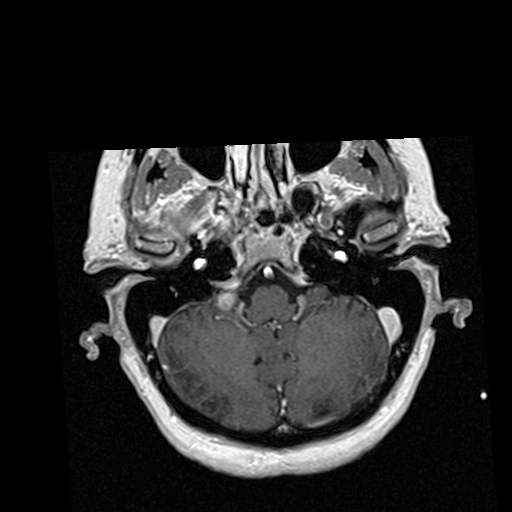
Axial 1.5 T MRI through the temporal bones and posterior fossa of a woman; standard radiological display.
Post-gadolinium T1-weighted, slice 32 of 120 (counted upward, 1.5 mm apart).
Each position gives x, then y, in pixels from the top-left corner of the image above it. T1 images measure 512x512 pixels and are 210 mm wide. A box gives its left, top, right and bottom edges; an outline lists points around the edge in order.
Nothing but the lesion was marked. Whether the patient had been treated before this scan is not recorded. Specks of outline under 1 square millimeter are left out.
There is a right-sided vestibular schwannoma, outline (225 287), (214 297), (214 301), (216 302), (216 306), (219 310), (228 312), (235 306), (235 303), (237 300), (237 294), (235 292), (231 292), (228 287). On this slice it is 10 mm along its longest axis and 9.6 mm across. It is bright after contrast. The tumor's outline begins on this slice and continues upward.
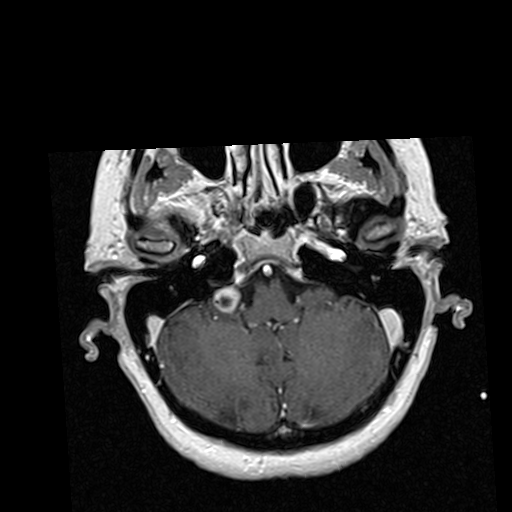
Slice 33 of 120.
Schwannoma, outline (238 287), (228 286), (223 287), (219 291), (215 291), (213 297), (213 305), (219 313), (229 315), (235 311), (241 301), (241 292). On this slice it is 13 mm along its longest axis and 11 mm across. The enhancement is patchy, and part of the lesion stays darker.
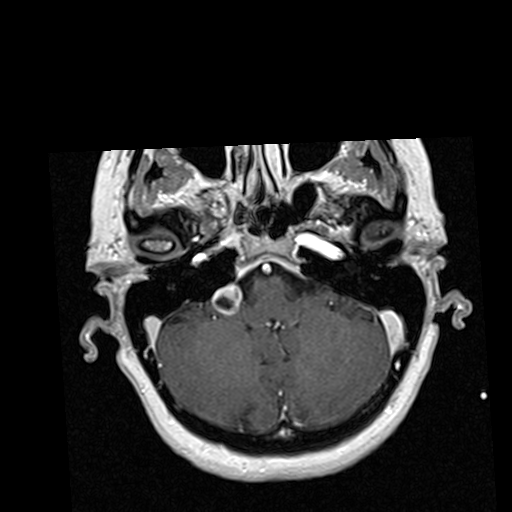
Slice 34 of 120.
Schwannoma, outline (234 282), (227 283), (226 285), (221 285), (218 289), (216 289), (216 291), (212 295), (212 306), (214 307), (214 309), (218 313), (225 314), (226 316), (236 315), (239 312), (243 303), (244 298), (243 290). On this slice it is 14 mm along its longest axis and 13 mm across. It is largely non-enhancing inside, a cystic-looking pattern.
These levels pass through the lower part of the tumor, which is 18 mm tall in all.